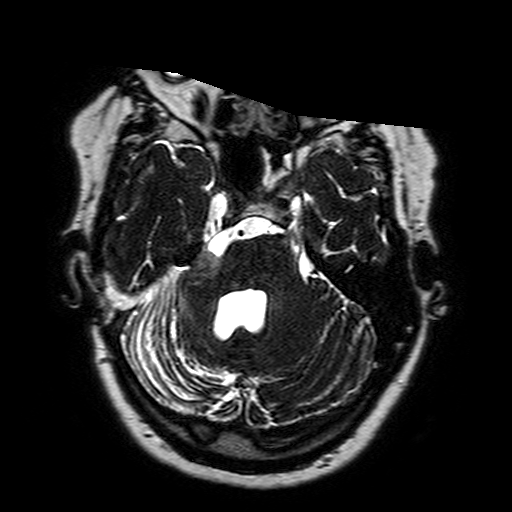
Axial 1.5 T MRI through the temporal bones and posterior fossa of a female patient; standard radiological display.
T2-weighted 3D DRIVE, slice 49 of 72 (counted upward, 0.6 mm apart).
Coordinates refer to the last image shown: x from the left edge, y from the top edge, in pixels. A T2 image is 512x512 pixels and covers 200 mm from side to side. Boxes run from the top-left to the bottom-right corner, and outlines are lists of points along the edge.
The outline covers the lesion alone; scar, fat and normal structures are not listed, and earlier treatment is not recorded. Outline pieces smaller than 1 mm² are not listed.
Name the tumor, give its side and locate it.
Acoustic neuroma (vestibular schwannoma) on the right, outline [220,259], [215,254], [209,251], [201,251], [200,253], [195,255], [193,261], [190,262], [190,267], [188,269], [186,277], [189,281], [196,281], [198,279], [215,279], [220,274]. Longest in-plane diameter 15 mm, perpendicular width 12 mm. Compared with the bright fluid it appears gray.
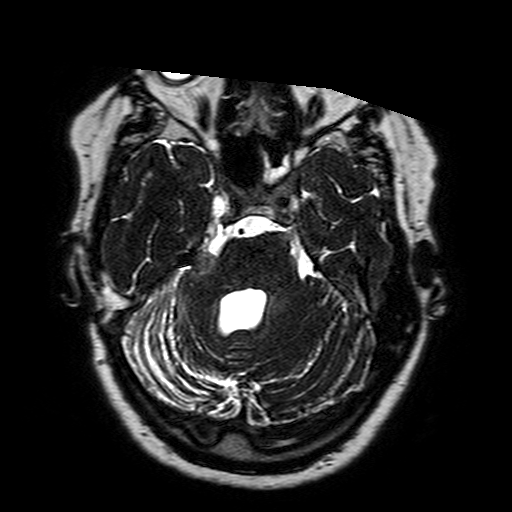
Slice 51 of 72.
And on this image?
Schwannoma, outline [209,250], [200,251], [200,254], [198,256], [196,256], [191,261], [191,267], [196,270], [196,276], [208,276], [214,270], [215,256]. Longest in-plane diameter 11 mm, perpendicular width 9.5 mm. Compared with the bright fluid it appears gray.
These levels pass through the upper part of a right acoustic neuroma (vestibular schwannoma) that spans 20 mm from bottom to top.